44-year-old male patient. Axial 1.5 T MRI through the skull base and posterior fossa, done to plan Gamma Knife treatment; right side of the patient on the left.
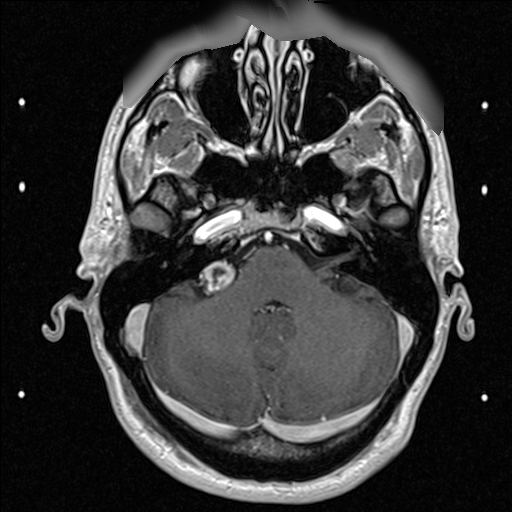
Contrast-enhanced T1-weighted image, slice 42/120 from the bottom; slice spacing 1.5 mm.
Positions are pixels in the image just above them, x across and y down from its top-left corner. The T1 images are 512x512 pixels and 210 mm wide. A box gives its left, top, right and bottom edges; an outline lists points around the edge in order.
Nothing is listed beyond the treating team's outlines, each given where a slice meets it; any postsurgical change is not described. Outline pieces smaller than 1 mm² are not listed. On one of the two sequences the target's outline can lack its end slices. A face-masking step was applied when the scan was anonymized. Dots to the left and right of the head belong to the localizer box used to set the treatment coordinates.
Right acoustic neuroma (vestibular schwannoma): box {"x1": 203, "y1": 261, "x2": 235, "y2": 291}. It measures 13 x 12 mm on this slice (longest diameter and the width at right angles to it). Enhancement is heterogeneous, with some poorly enhancing parts.
The right cochlea: 3 parts, box {"x1": 183, "y1": 249, "x2": 189, "y2": 256}; box {"x1": 190, "y1": 249, "x2": 193, "y2": 254}; box {"x1": 182, "y1": 255, "x2": 190, "y2": 259}.
This level passes through the lower part of the tumor, which is 20 mm tall in all.
The shortest distance from the tumor to the cochlea, over all slices, is 3.7 mm.